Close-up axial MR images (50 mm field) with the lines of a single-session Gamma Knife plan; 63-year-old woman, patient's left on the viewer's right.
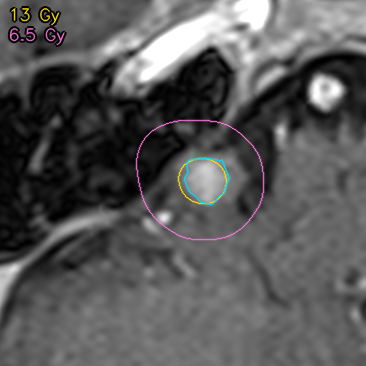
Lower level, post-gadolinium T1-weighted.
Findings:
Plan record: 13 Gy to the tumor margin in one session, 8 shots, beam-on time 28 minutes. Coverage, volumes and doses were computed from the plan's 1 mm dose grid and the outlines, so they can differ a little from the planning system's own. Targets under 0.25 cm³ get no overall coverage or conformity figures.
The cyan line is the outline of the target, a right vestibular schwannoma. The yellow line is the prescription isodose, 13 Gy, and the pink line is half of it, 6.5 Gy. On this slice about 94% of the target is inside the prescription isodose.
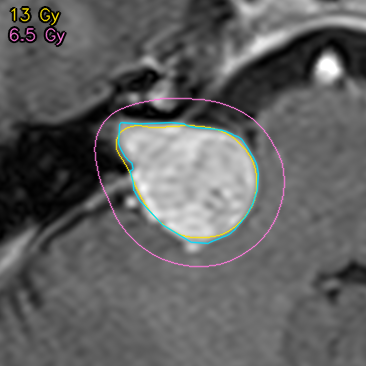
Level of the largest cross-section, post-gadolinium T1-weighted.
On this slice about 95% of the target is inside the prescription isodose.
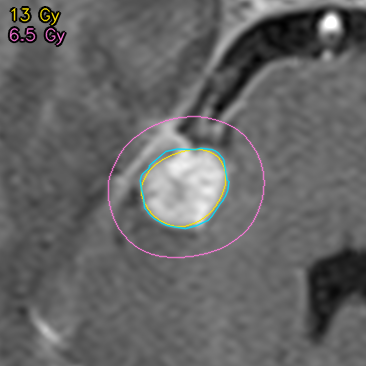
Upper level, post-gadolinium T1-weighted.
On this slice about 90% of the target is inside the prescription isodose.
Summary:
The target volume is 2.2 cm³ and the prescription isodose volume is 2.1 cm³. Coverage is about 94% and selectivity about 0.96, for a Paddick conformity index of about 0.90. The gradient index is about 2.8. The maximum dose is about 26 Gy, so the prescription falls on the 50% isodose.